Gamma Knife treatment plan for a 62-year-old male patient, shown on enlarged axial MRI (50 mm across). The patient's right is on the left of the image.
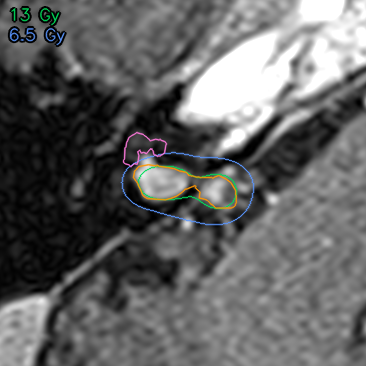
Lower level, T1-weighted with contrast.
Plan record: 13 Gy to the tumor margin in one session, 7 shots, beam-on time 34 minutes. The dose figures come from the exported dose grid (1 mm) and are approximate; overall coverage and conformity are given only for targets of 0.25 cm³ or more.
The orange line is the outline of the target, a right vestibular schwannoma (acoustic neuroma). The green line is the prescription isodose, 13 Gy, and the blue line is half of it, 6.5 Gy. Pink: the right cochlea. On this slice about 93% of the target is inside the prescription isodose.
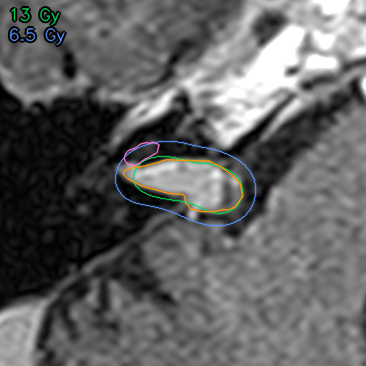
T1-weighted with contrast, largest cross-section of the target.
On this slice about 95% of the target is inside the prescription isodose. The 6.5 Gy line crosses the cochlea on this slice.
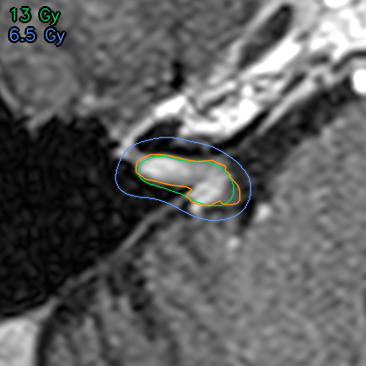
T1-weighted with contrast, upper part of the target.
On this slice about 88% of the target is inside the prescription isodose.
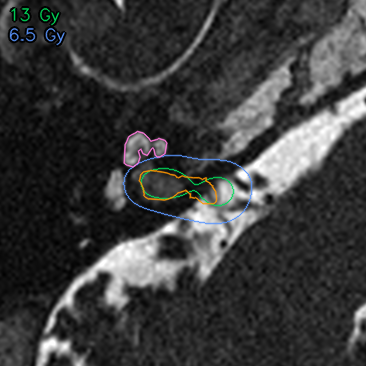
Cochlear level, thin-slice T2-weighted CISS.
On this slice about 86% of the target is inside the prescription isodose. On this slice the 6.5 Gy line does not reach the cochlea.
Target 0.34 cm³; prescription isodose volume 0.38 cm³; coverage ~90%; selectivity ~0.82; Paddick conformity index ~0.73; gradient index ~3.0; maximum dose ~27 Gy (prescription at the 48% isodose).
Over all its slices, the cochlea receives a mean dose of about 5.1 Gy and a maximum of about 12.9 Gy.